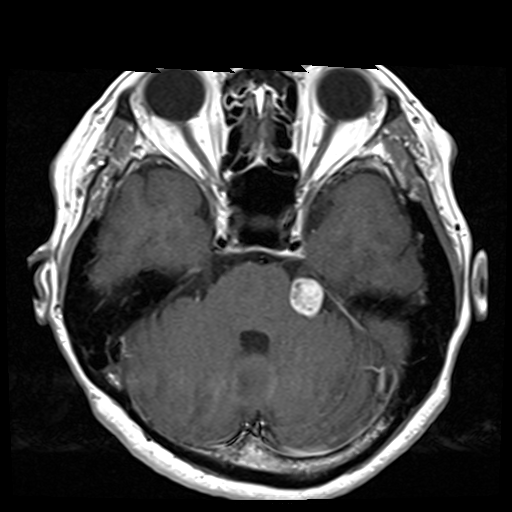
Routine clinical MRI of the inner ear region (axial, 1.5 T), female patient; right side of the patient on the left.
Post-gadolinium T1-weighted, slice 9 of 15 (counted upward, 3.5 mm apart).
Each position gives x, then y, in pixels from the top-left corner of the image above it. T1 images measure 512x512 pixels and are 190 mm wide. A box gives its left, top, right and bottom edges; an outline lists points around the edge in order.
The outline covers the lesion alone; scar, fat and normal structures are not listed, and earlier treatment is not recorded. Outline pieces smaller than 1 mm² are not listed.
Acoustic neuroma (vestibular schwannoma) on the left, outline (295, 279), (290, 289), (290, 305), (300, 315), (303, 315), (304, 317), (312, 317), (318, 312), (323, 302), (322, 285), (320, 282), (308, 278). On this slice it is 15 mm along its longest axis and 14 mm across. The lesion enhances.
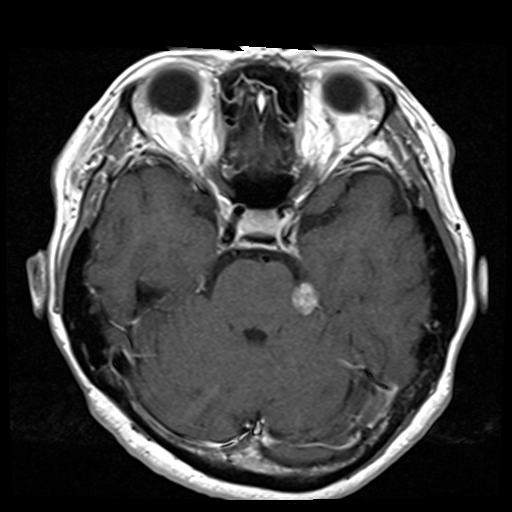
Slice 10 of 15, 3.5 mm higher.
Tumor: outline (304, 281), (299, 283), (299, 285), (293, 290), (293, 294), (292, 294), (293, 308), (295, 312), (298, 314), (298, 316), (303, 317), (309, 314), (317, 306), (318, 299), (319, 299), (319, 295), (316, 289), (310, 283). On this slice it is 13 mm along its longest axis and 10 mm across. This slice clips the upper edge of the tumor.
These levels pass through the upper part of a left acoustic neuroma (vestibular schwannoma) that spans 14 mm from bottom to top.